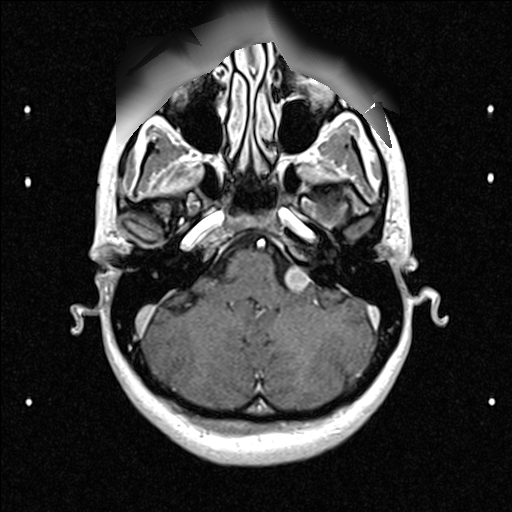
Stereotactic planning MRI (1.5 T), axial, 29-year-old female patient. Standard radiological display.
T1-weighted with contrast, slice 30 of 120 (counted upward, 1.5 mm apart).
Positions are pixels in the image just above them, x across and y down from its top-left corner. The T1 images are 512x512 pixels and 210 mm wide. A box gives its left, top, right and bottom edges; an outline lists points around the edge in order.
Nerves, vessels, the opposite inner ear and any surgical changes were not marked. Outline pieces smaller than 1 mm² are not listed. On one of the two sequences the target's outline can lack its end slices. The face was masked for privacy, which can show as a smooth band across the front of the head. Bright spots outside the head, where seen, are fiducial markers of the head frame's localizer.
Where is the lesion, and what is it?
On the patient's left side there is a vestibular schwannoma: outline (310 279), (309 282), (303 291), (298 293), (292 291), (287 284), (285 279), (288 270), (294 266), (300 268). It measures 11 x 10 mm on this slice (longest diameter and the width at right angles to it). It enhances strongly and fairly evenly.
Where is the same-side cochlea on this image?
The left cochlea: 2 parts, box {"x1": 328, "y1": 249, "x2": 336, "y2": 257}; box {"x1": 324, "y1": 250, "x2": 327, "y2": 255}.
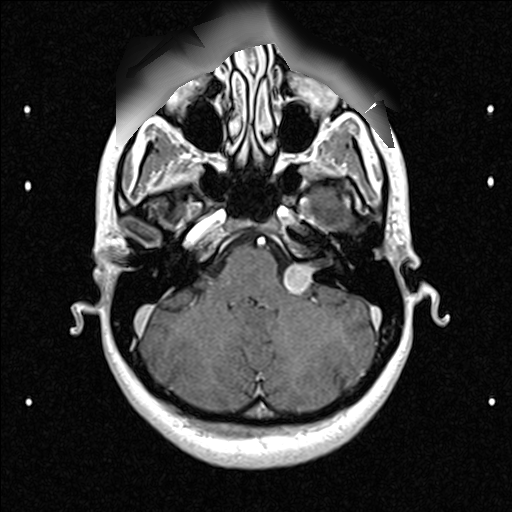
Next slice up, T1-weighted with contrast (31 of 120).
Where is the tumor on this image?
Schwannoma, outline (299 295), (292 293), (286 288), (284 282), (285 274), (288 268), (294 264), (308 265), (315 269), (311 275), (311 283), (305 291). It measures 14 x 12 mm on this slice (longest diameter and the width at right angles to it). It enhances strongly and fairly evenly.
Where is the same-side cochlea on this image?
The left cochlea: box {"x1": 325, "y1": 250, "x2": 336, "y2": 258}.
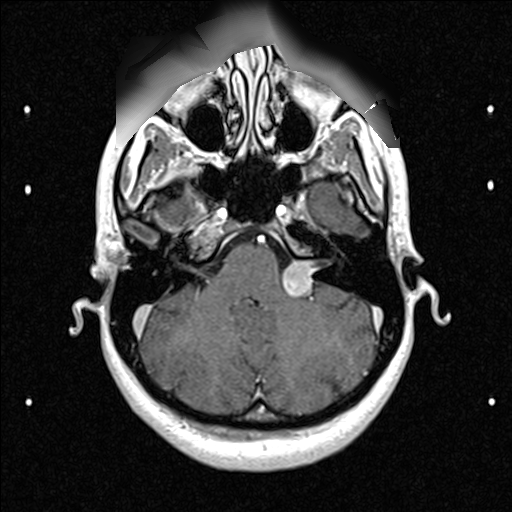
Next slice up, T1-weighted with contrast (32 of 120).
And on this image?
Schwannoma, outline (319 268), (311 276), (312 284), (309 292), (303 295), (295 297), (288 294), (283 285), (283 275), (285 270), (293 263), (296 261), (312 261), (314 262), (311 266), (312 268). It measures 17 x 13 mm on this slice (longest diameter and the width at right angles to it). Enhancement is strong and mostly uniform.
These levels pass through the lower part of a left vestibular schwannoma that spans 20 mm from bottom to top.
The shortest distance from the tumor to the cochlea, over all slices, is 6.2 mm.